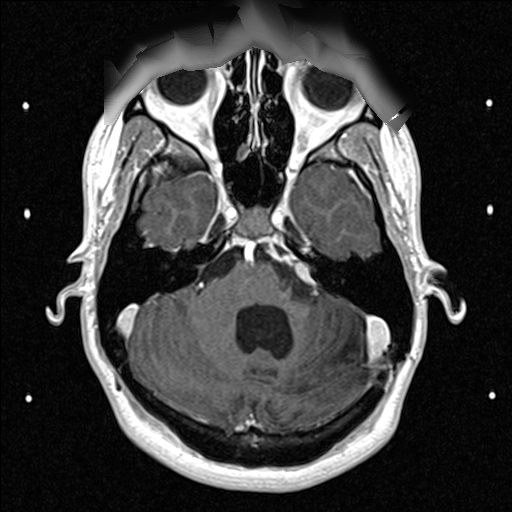
MRI through the posterior fossa, axial plane, 1.5 T. 28-year-old female patient; planning study for stereotactic radiosurgery. Anterior is up and the patient's left is on the viewer's right.
Post-gadolinium T1-weighted image, slice 37/120 from the bottom; slice spacing 1.5 mm.
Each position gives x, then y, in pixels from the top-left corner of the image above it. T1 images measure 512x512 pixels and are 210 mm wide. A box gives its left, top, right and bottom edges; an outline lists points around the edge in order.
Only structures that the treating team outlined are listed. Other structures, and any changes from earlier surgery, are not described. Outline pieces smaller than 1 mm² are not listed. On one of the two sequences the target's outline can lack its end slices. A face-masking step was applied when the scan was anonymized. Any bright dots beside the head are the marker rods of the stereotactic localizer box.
Left acoustic neuroma (vestibular schwannoma): box [294, 262, 315, 284]. Longest in-plane diameter 11 mm, perpendicular width 6 mm. The lesion enhances fairly homogeneously.
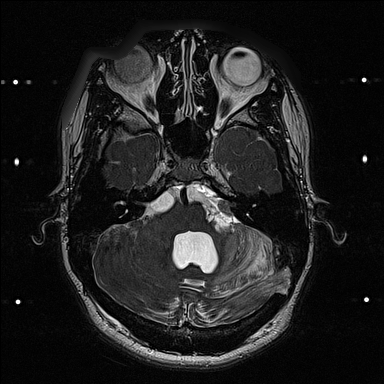
The matching high-resolution T2-weighted slice (20 of 40).
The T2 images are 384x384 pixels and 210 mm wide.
Tumor: box [218, 199, 233, 217]. Longest in-plane diameter 11 mm, perpendicular width 6.9 mm. Its signal is lower than that of CSF on this sequence.
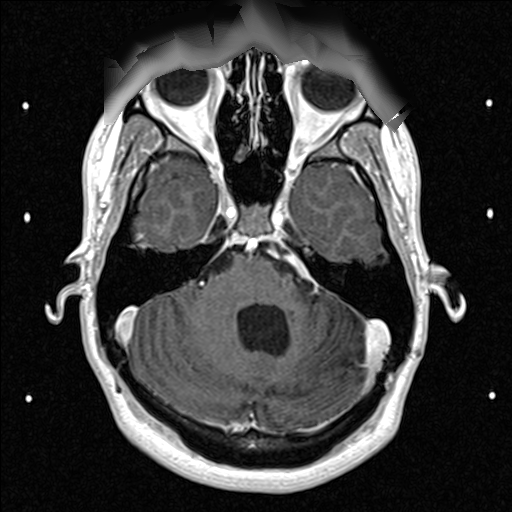
Next slice up, post-gadolinium T1-weighted (38 of 120).
Tumor: box [295, 261, 310, 278]. Longest in-plane diameter 8.4 mm, perpendicular width 4.7 mm. It enhances and is brighter than brain.
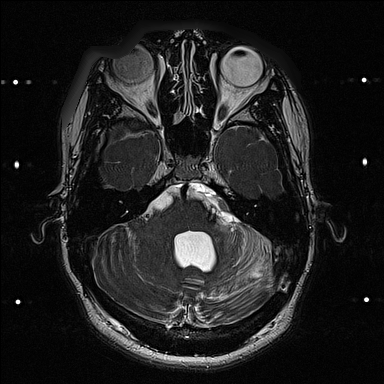
The matching high-resolution T2-weighted slice (21 of 40).
Tumor: box [218, 199, 230, 212]. Longest in-plane diameter 9.2 mm, perpendicular width 4.8 mm.
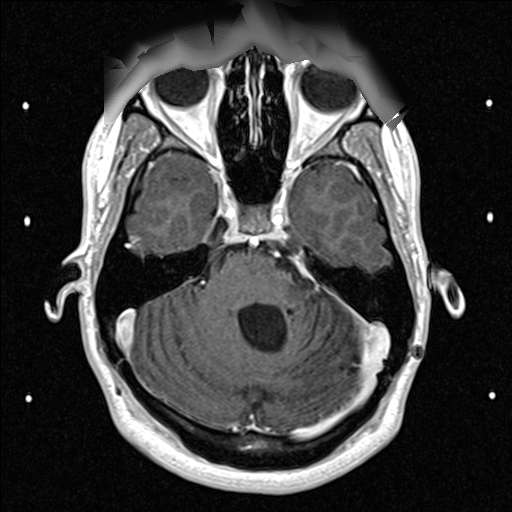
Next slice up, post-gadolinium T1-weighted (39 of 120).
Tumor: box [295, 261, 309, 277]. Longest in-plane diameter 7.8 mm, perpendicular width 3.7 mm. It enhances and is brighter than brain. The tumor's outline ends on this slice.
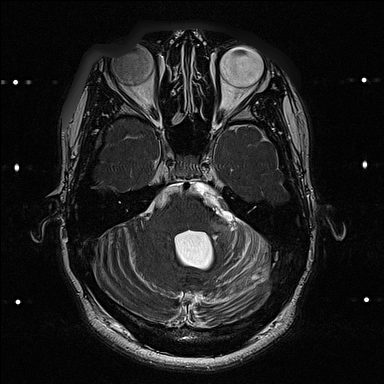
The matching high-resolution T2-weighted slice (22 of 40).
Tumor: box [218, 198, 229, 211]. Longest in-plane diameter 8 mm, perpendicular width 4 mm.
These levels pass through the upper part of a left acoustic neuroma (vestibular schwannoma) that spans 10 mm from bottom to top.